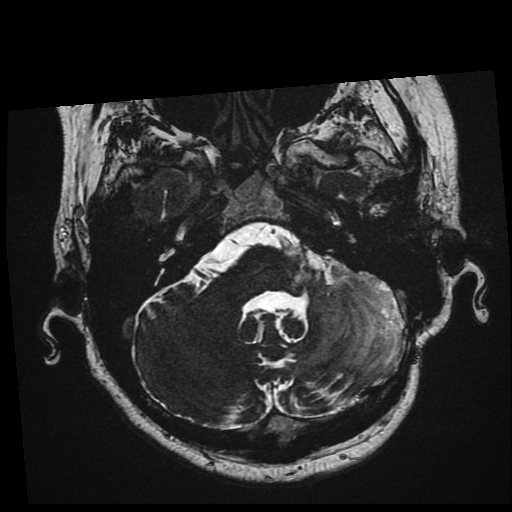
Routine MRI of the internal auditory meatuses and cerebellopontine angles, axial plane, 1.5 T, woman. The patient's left is on the viewer's right.
FIESTA image, slice 33/72 from the bottom; slice spacing 0.5 mm.
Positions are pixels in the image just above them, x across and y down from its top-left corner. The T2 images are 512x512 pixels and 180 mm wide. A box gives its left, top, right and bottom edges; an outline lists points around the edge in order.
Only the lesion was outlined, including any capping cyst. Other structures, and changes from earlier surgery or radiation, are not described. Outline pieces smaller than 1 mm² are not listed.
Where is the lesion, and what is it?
On the patient's left side there is a vestibular schwannoma: box x1=296, y1=251, x2=331, y2=284. On this slice it is 15 mm along its longest axis and 10 mm across.
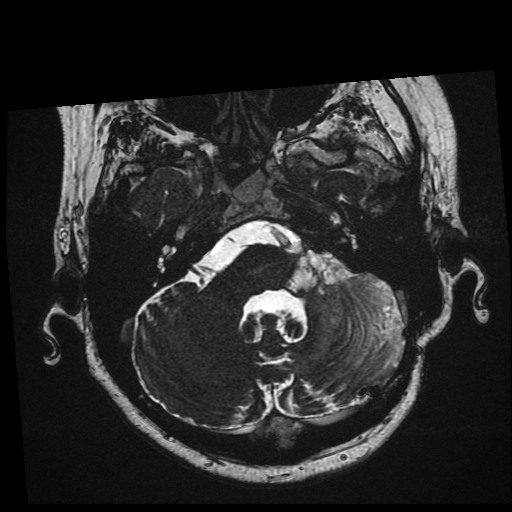
Slice 35 of 72.
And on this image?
The tumor on this image: box x1=283, y1=250, x2=332, y2=293. On this slice it is 21 mm along its longest axis and 12 mm across.
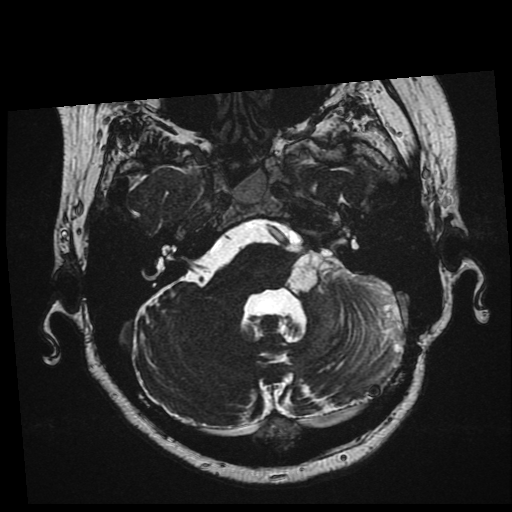
Slice 37 of 72.
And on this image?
The tumor on this image: outline (x=333, y=253), (x=326, y=248), (x=322, y=248), (x=321, y=252), (x=306, y=253), (x=304, y=256), (x=300, y=257), (x=293, y=266), (x=293, y=274), (x=289, y=280), (x=290, y=288), (x=296, y=292), (x=307, y=292), (x=315, y=286), (x=318, y=282), (x=318, y=270), (x=327, y=257), (x=332, y=257). On this slice it is 19 mm along its longest axis and 11 mm across.
These levels pass through the lower part of a left vestibular schwannoma that spans 18 mm from bottom to top.